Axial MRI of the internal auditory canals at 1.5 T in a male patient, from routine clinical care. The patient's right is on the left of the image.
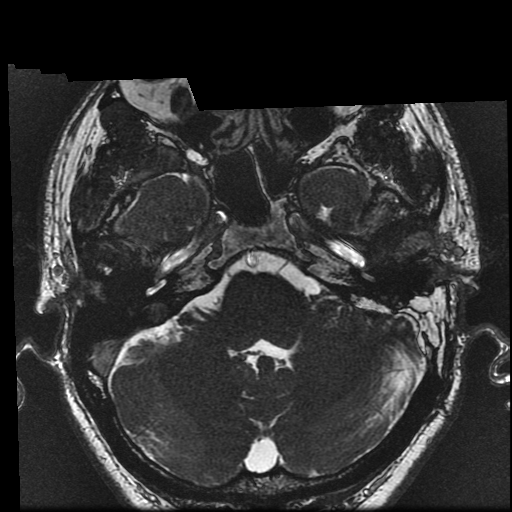
Heavily T2-weighted 3D FIESTA image, slice 21/64 from the bottom; slice spacing 0.5 mm.
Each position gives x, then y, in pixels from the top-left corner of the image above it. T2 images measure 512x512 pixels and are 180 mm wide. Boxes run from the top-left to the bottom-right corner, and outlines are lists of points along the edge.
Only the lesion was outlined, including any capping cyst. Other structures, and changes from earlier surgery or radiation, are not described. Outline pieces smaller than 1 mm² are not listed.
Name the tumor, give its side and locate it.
Acoustic neuroma (vestibular schwannoma) on the left, box (x1=311 y1=290 x2=336 y2=300). Longest in-plane diameter 8.9 mm, perpendicular width 3.2 mm.
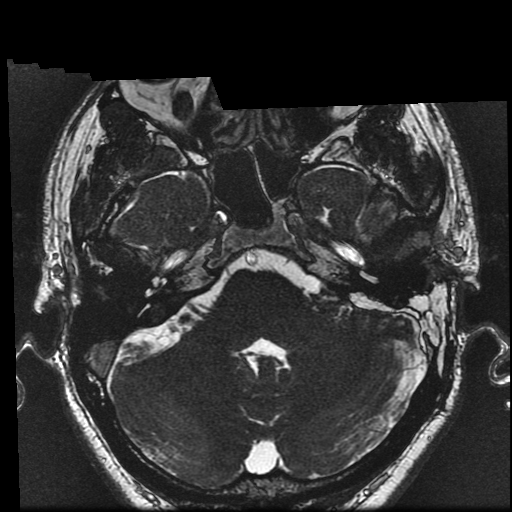
1 mm higher: slice 23/64.
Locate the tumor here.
The tumor on this image: box (x1=310 y1=286 x2=339 y2=300). Longest in-plane diameter 10 mm, perpendicular width 4.4 mm.
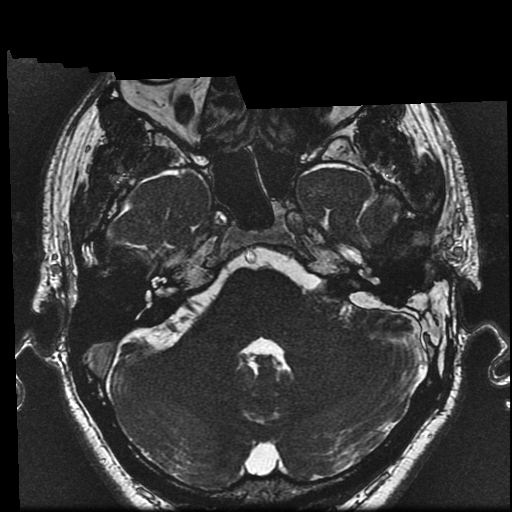
1 mm higher: slice 25/64.
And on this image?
The tumor on this image: box (x1=309 y1=279 x2=360 y2=320). Longest in-plane diameter 20 mm, perpendicular width 12 mm. Its signal is lower than that of CSF on this sequence.
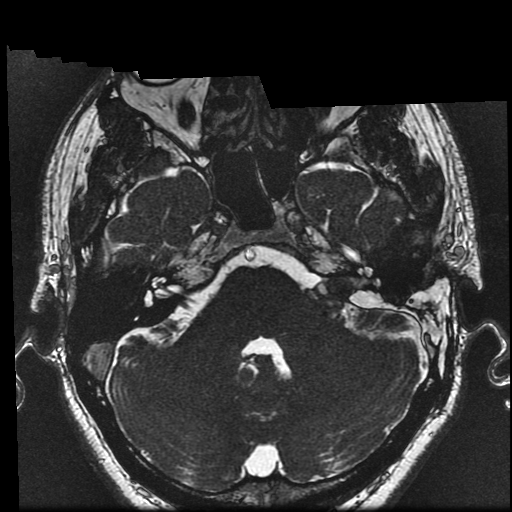
1 mm higher: slice 27/64.
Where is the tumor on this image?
The tumor on this image: box (x1=302 y1=276 x2=355 y2=320). Longest in-plane diameter 20 mm, perpendicular width 14 mm. Compared with the bright fluid it appears gray.
These levels pass through the lower part of the tumor, which is 16 mm tall in all.